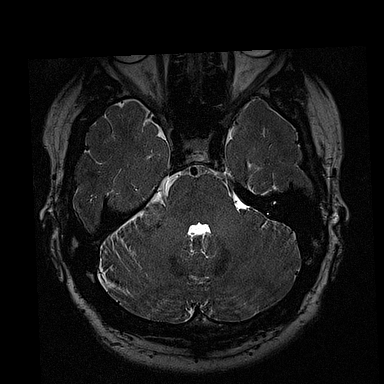
Axial 3 T MRI through the temporal bones and posterior fossa of a man; standard radiological display.
Heavily T2-weighted, slice 44 of 60 (counted upward, 0.5 mm apart).
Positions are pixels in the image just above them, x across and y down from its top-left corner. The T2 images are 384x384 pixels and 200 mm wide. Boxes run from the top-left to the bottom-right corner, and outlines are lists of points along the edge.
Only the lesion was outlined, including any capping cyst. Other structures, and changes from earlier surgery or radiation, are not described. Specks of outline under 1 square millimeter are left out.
Vestibular schwannoma on the right, outline [160, 203], [152, 203], [145, 208], [145, 210], [142, 213], [142, 218], [141, 218], [142, 222], [144, 222], [150, 226], [153, 226], [153, 225], [162, 221], [164, 213], [165, 213], [165, 208]. Longest in-plane diameter 14 mm, perpendicular width 11 mm. Its signal is lower than that of CSF on this sequence.
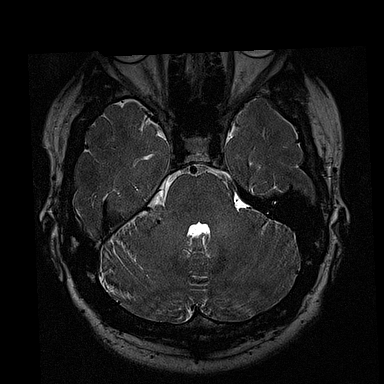
Slice 46 of 60, 1 mm higher.
The tumor on this image: outline [163, 207], [161, 207], [161, 206], [155, 207], [151, 211], [151, 214], [146, 215], [145, 224], [148, 226], [156, 225], [157, 221], [161, 220], [165, 214], [165, 211], [164, 211]. Longest in-plane diameter 13 mm, perpendicular width 7.4 mm.
These levels pass through the upper part of a right vestibular schwannoma that spans 16 mm from bottom to top.